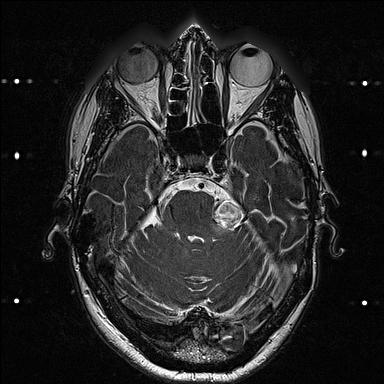
Axial MRI of the head at 1.5 T in a 65-year-old woman, acquired for Gamma Knife radiosurgery planning. The patient's right is on the left of the image.
Slice 21 of 40, T2-weighted 3D turbo spin-echo (1.5 mm spacing, numbered from below).
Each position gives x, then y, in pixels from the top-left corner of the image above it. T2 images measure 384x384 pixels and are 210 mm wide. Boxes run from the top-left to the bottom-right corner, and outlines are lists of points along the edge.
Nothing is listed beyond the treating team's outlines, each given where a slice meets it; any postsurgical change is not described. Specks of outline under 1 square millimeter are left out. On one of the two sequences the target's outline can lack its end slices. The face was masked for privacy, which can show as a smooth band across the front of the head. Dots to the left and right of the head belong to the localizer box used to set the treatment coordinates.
There is a left-sided vestibular schwannoma, box x1=214, y1=202, x2=241, y2=230. It measures 16 x 15 mm on this slice (longest diameter and the width at right angles to it).
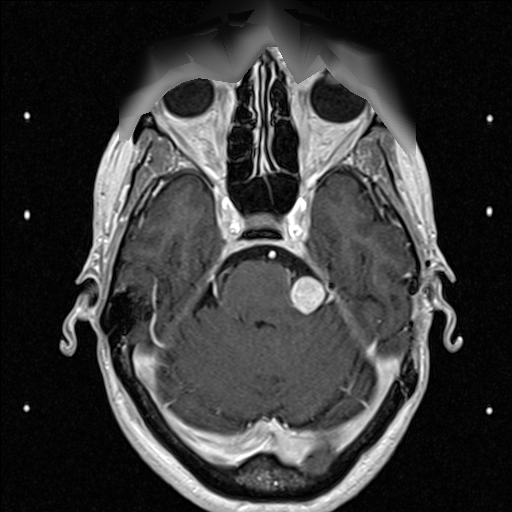
Nearly the same level, post-gadolinium T1-weighted, slice 43/120.
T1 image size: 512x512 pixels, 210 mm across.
Tumor: box x1=289, y1=276, x2=326, y2=315. It measures 16 x 15 mm on this slice (longest diameter and the width at right angles to it). Enhancement is strong and mostly uniform.
This level passes through the upper part of a left vestibular schwannoma that spans 24 mm from bottom to top.